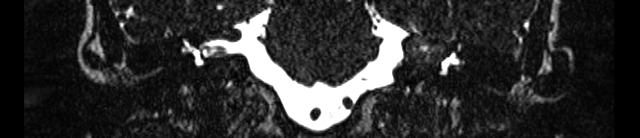
Coronal 1.5 T MRI through the temporal bones and posterior fossa of a woman; standard radiological display. These are multiplanar reformats.
Slice 39 of 69, thin-slice T2-weighted (0.4 mm spacing, numbered from anterior to posterior).
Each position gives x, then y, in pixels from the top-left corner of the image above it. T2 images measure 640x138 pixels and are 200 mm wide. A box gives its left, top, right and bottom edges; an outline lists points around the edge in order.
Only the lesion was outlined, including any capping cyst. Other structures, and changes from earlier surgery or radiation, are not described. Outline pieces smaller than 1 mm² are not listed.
There is a left-sided vestibular schwannoma, outline [405, 43], [403, 49], [405, 51], [405, 59], [407, 61], [407, 65], [435, 66], [438, 65], [439, 61], [445, 55], [446, 44], [444, 42], [435, 41], [432, 38], [411, 38]. It measures 14 x 11 mm on this slice (longest diameter and the width at right angles to it). Its signal is lower than that of CSF on this sequence.
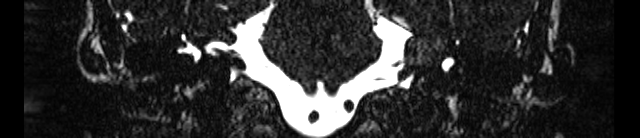
Slice 42 of 69, 1.2 mm further back.
Tumor: outline [406, 44], [404, 50], [405, 60], [407, 61], [408, 65], [416, 66], [437, 65], [441, 61], [443, 50], [445, 48], [445, 42], [440, 42], [430, 38], [412, 38], [411, 41]. It measures 14 x 11 mm on this slice (longest diameter and the width at right angles to it).
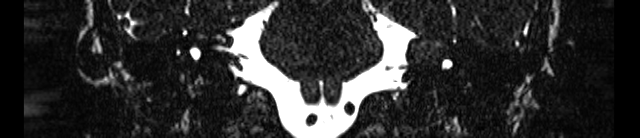
Slice 45 of 69, 1.2 mm further back.
Tumor: outline [406, 52], [407, 61], [412, 64], [436, 64], [438, 61], [443, 59], [443, 55], [441, 54], [440, 50], [444, 48], [444, 46], [442, 46], [439, 42], [430, 41], [428, 39], [416, 38], [412, 43], [409, 44], [409, 48]. It measures 12 x 9.8 mm on this slice (longest diameter and the width at right angles to it).
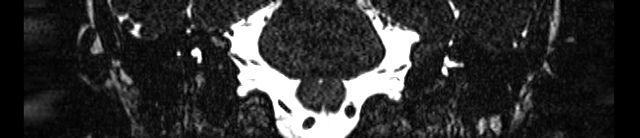
Slice 48 of 69, 1.2 mm further back.
Tumor: outline [410, 61], [412, 62], [412, 64], [420, 64], [428, 56], [430, 56], [432, 53], [434, 53], [435, 49], [443, 48], [443, 46], [437, 46], [436, 44], [434, 44], [431, 41], [414, 42], [410, 46], [410, 52], [409, 52]. It measures 11 x 7 mm on this slice (longest diameter and the width at right angles to it). It is darker than the cerebrospinal fluid.
These levels pass through the back part of a left vestibular schwannoma that spans 9.8 mm from front to back.